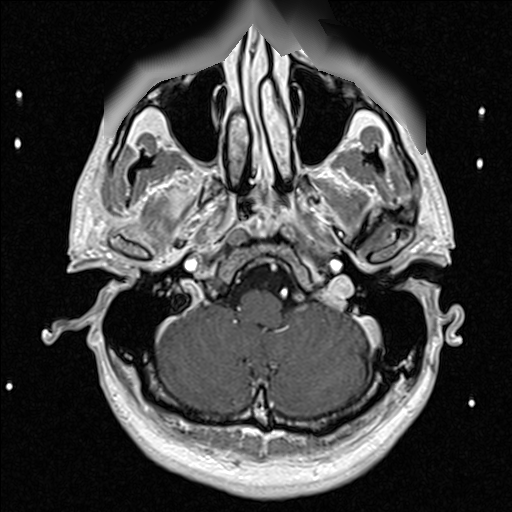
Stereotactic planning MRI (1.5 T), axial, 50-year-old male patient. Standard radiological display.
Slice 30 of 120, T1-weighted with contrast (1.5 mm spacing, numbered from below).
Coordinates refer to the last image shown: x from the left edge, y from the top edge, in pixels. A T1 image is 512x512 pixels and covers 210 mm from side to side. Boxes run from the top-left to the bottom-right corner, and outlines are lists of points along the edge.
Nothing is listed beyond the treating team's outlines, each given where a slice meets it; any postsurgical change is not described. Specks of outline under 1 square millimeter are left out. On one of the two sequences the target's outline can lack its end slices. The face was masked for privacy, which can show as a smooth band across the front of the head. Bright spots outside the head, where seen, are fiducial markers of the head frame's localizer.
Acoustic neuroma (vestibular schwannoma) on the left, box (x1=295 y1=294 x2=304 y2=301). On this slice it is 3.8 mm along its longest axis and 2.9 mm across. The lesion enhances. This slice clips the lower edge of the tumor.
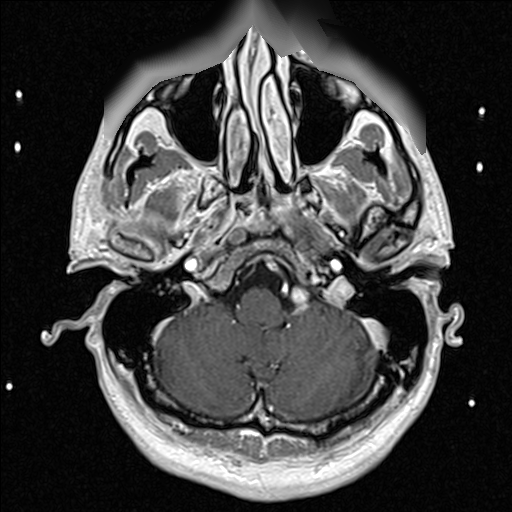
Slice 31 of 120, T1-weighted with contrast.
Tumor: box (x1=292 y1=288 x2=307 y2=304). On this slice it is 7 mm along its longest axis and 6.7 mm across. Enhancement is strong and mostly uniform.
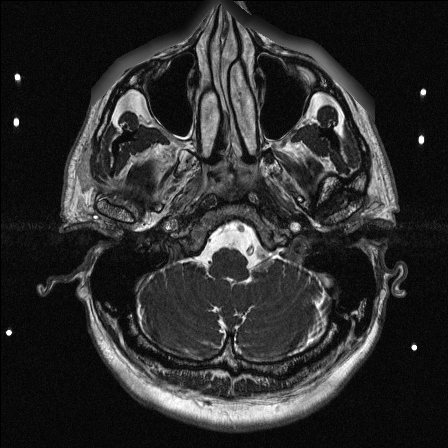
Nearly the same level, thin-slice T2-weighted CISS, slice 27/80.
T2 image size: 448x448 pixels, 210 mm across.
Tumor: box (x1=257 y1=249 x2=269 y2=260). On this slice it is 5.6 mm along its longest axis and 5.5 mm across.
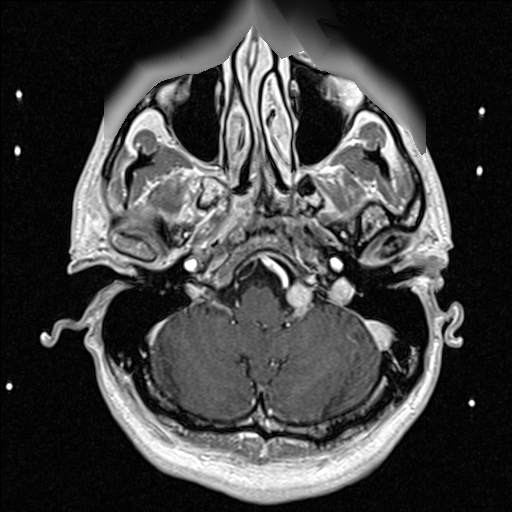
Slice 32 of 120, T1-weighted with contrast.
Tumor: box (x1=287 y1=283 x2=311 y2=308). On this slice it is 10 mm along its longest axis and 10 mm across. It enhances strongly and fairly evenly.
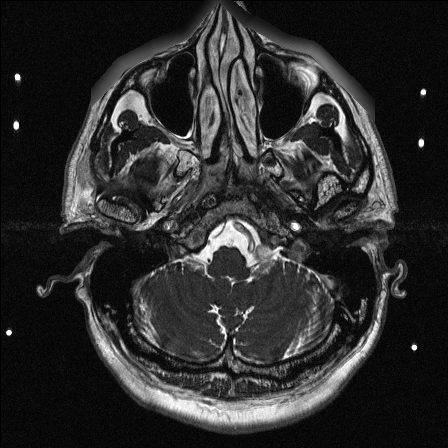
Nearly the same level, thin-slice T2-weighted CISS, slice 28/80.
Tumor: box (x1=254 y1=244 x2=272 y2=263). On this slice it is 8.9 mm along its longest axis and 8.6 mm across.
These levels pass through the lower part of the tumor, which is 22 mm tall in all.